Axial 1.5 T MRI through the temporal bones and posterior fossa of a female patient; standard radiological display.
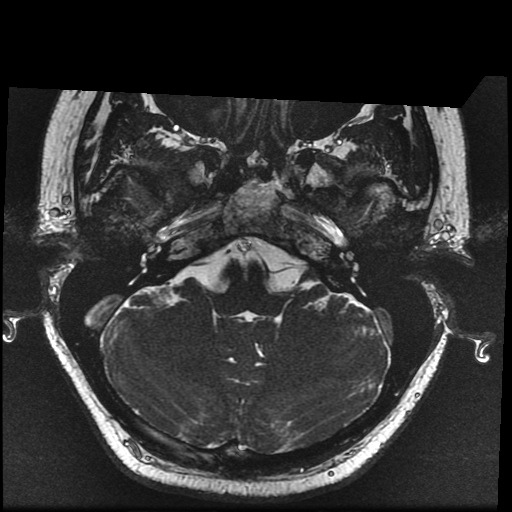
High-resolution T2-weighted (FIESTA) image, slice 17/56 from the bottom; slice spacing 0.5 mm.
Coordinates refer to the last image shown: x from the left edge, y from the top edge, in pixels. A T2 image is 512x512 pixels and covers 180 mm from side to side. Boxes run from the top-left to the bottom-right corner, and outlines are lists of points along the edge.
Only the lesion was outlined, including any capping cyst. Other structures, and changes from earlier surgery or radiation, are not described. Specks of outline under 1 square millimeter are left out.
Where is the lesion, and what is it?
Left vestibular schwannoma: box x1=301, y1=269, x2=315, y2=281. It measures 5.9 x 4.3 mm on this slice (longest diameter and the width at right angles to it).
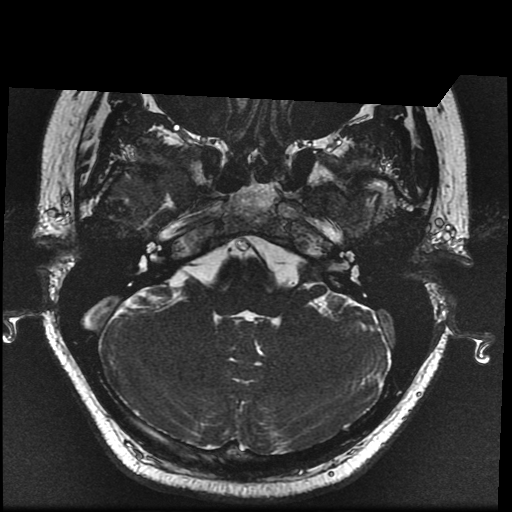
Slice 19 of 56.
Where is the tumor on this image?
Tumor: outline (x=334, y=260), (x=327, y=260), (x=326, y=262), (x=323, y=262), (x=322, y=264), (x=299, y=263), (x=298, y=279), (x=300, y=283), (x=302, y=283), (x=303, y=285), (x=312, y=285), (x=312, y=284), (x=316, y=284), (x=322, y=281), (x=324, y=275), (x=334, y=264). It measures 14 x 9.7 mm on this slice (longest diameter and the width at right angles to it). It is darker than the cerebrospinal fluid.
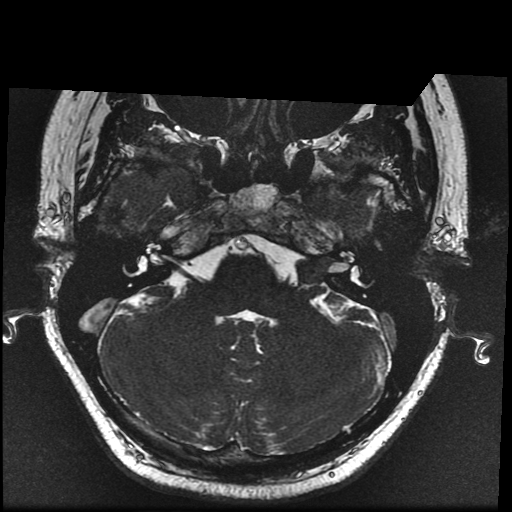
Slice 21 of 56.
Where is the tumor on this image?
Tumor: outline (x=334, y=258), (x=318, y=257), (x=318, y=258), (x=308, y=258), (x=306, y=260), (x=304, y=259), (x=297, y=260), (x=295, y=267), (x=297, y=269), (x=299, y=277), (x=299, y=284), (x=310, y=286), (x=311, y=284), (x=315, y=284), (x=317, y=282), (x=322, y=281), (x=325, y=278), (x=328, y=269), (x=334, y=263). It measures 15 x 11 mm on this slice (longest diameter and the width at right angles to it). It is darker than the cerebrospinal fluid.
These levels pass through the lower part of the tumor, which is 7.5 mm tall in all.